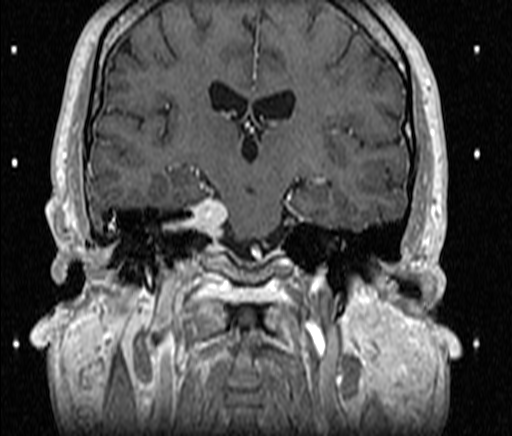
Stereotactic planning MRI (1.5 T), 43-year-old man, reformatted in the coronal plane from axial slices. Superior is up; the patient's left is on the viewer's right.
Contrast-enhanced T1-weighted 3D gradient-echo, coronal plane 1 of 3, front to back.
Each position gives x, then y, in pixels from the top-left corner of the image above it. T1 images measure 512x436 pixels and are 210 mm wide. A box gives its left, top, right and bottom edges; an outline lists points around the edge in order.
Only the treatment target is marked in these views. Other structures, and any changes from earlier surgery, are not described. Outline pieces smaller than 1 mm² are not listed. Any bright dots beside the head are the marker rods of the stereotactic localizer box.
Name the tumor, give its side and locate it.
Right vestibular schwannoma (acoustic neuroma): box {"left": 189, "top": 198, "right": 229, "bottom": 238}. It measures 16 mm from side to side and 16 mm from top to bottom in this plane. It enhances strongly and fairly evenly.
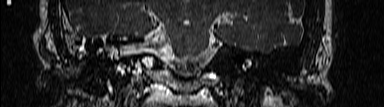
T2-weighted 3D turbo spin-echo, same coronal plane.
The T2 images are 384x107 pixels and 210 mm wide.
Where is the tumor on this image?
Tumor: box {"left": 140, "top": 28, "right": 170, "bottom": 58}. It measures 16 mm from side to side and 16 mm from top to bottom in this plane.
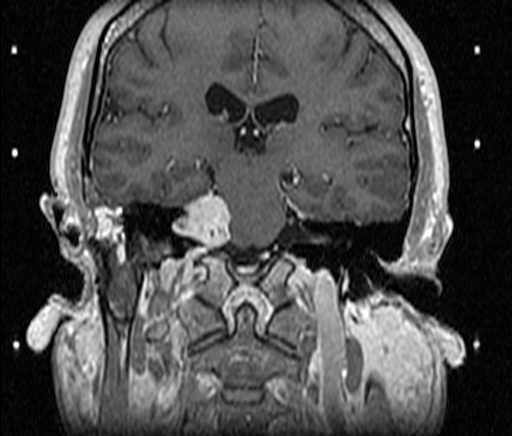
Contrast-enhanced T1-weighted 3D gradient-echo, coronal plane 2 of 3, front to back.
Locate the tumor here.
Tumor: box {"left": 186, "top": 196, "right": 232, "bottom": 248}. It measures 19 mm from side to side and 21 mm from top to bottom in this plane. It enhances and is brighter than brain.
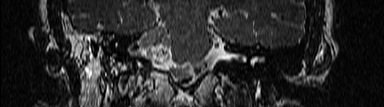
T2-weighted 3D turbo spin-echo, same coronal plane.
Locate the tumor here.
Tumor: box {"left": 138, "top": 27, "right": 172, "bottom": 66}. It measures 19 mm from side to side and 21 mm from top to bottom in this plane.
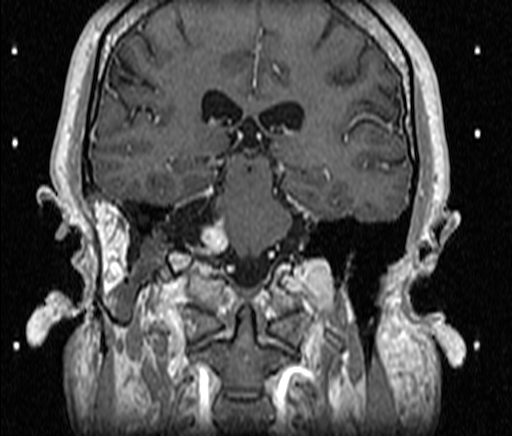
Contrast-enhanced T1-weighted 3D gradient-echo, coronal plane 3 of 3, front to back.
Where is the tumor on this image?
Tumor: box {"left": 202, "top": 218, "right": 228, "bottom": 253}. It measures 11 mm from side to side and 14 mm from top to bottom in this plane.
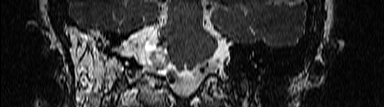
T2-weighted 3D turbo spin-echo, same coronal plane.
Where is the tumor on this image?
Tumor: box {"left": 150, "top": 43, "right": 169, "bottom": 69}. It measures 10 mm from side to side and 14 mm from top to bottom in this plane.
From the outlines on all axial T1 slices, the tumor spans 19 mm from side to side, 19 mm from front to back and 24 mm from bottom to top; its volume is 2.8 cm³.